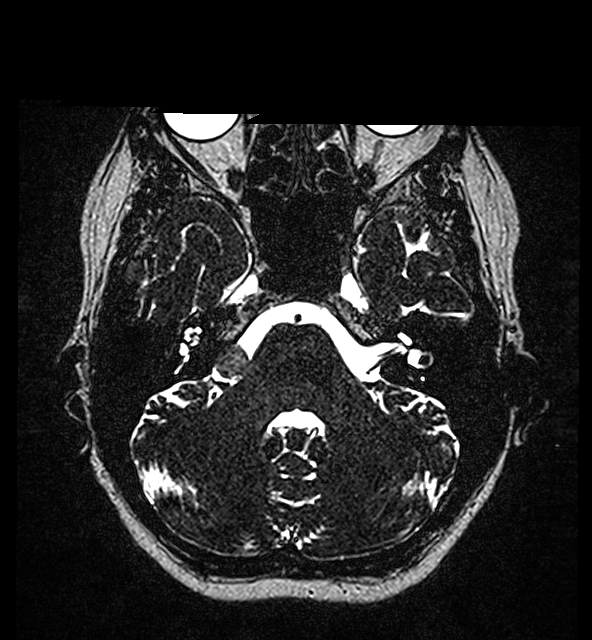
Axial MRI of the internal auditory canals at 1.5 T in a female patient, from routine clinical care. The patient's right is on the left of the image.
T2-weighted 3D SPACE, slice 33 of 72 (counted upward, 0.6 mm apart).
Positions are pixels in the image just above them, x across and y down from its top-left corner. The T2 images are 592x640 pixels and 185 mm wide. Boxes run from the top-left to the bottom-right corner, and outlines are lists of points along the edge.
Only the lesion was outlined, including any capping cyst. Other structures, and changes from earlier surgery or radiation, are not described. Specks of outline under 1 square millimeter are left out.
Right vestibular schwannoma (acoustic neuroma): outline [238,344], [229,345], [223,348], [220,352], [218,368], [221,372], [222,377], [224,378], [234,378], [242,374], [247,366], [246,352]. Longest in-plane diameter 11 mm, perpendicular width 9.4 mm. It is darker than the cerebrospinal fluid.
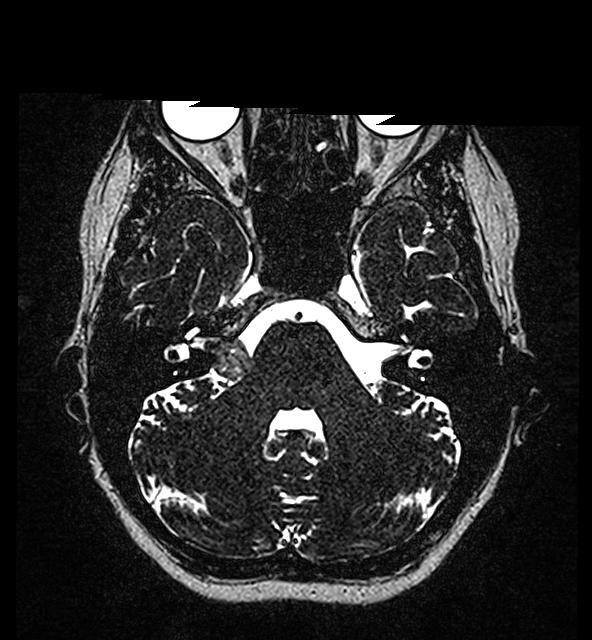
Slice 35 of 72.
Schwannoma, outline [206,341], [205,349], [215,356], [216,359], [213,366], [221,373], [221,375], [228,378], [238,378], [244,375], [250,368], [251,361], [242,341], [232,339]. Longest in-plane diameter 16 mm, perpendicular width 12 mm. Compared with the bright fluid it appears gray.
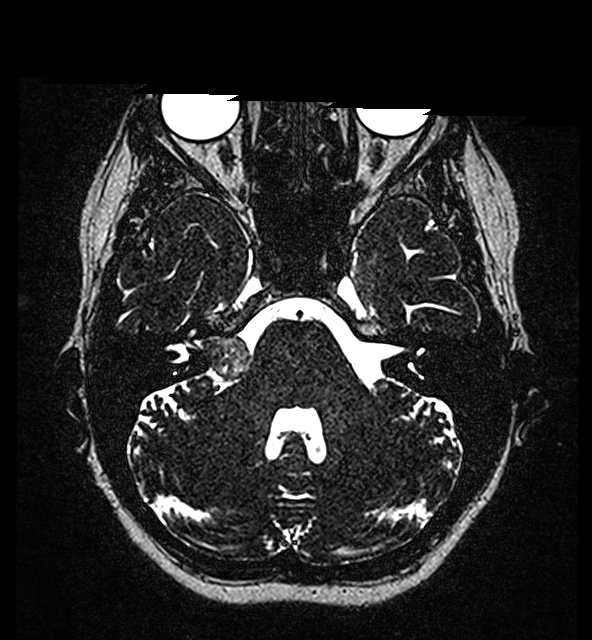
Slice 37 of 72.
Schwannoma, outline [202,341], [203,355], [214,371], [218,372], [223,378], [236,378], [247,373], [250,369], [252,357], [247,344], [241,338], [214,336]. Longest in-plane diameter 17 mm, perpendicular width 14 mm.
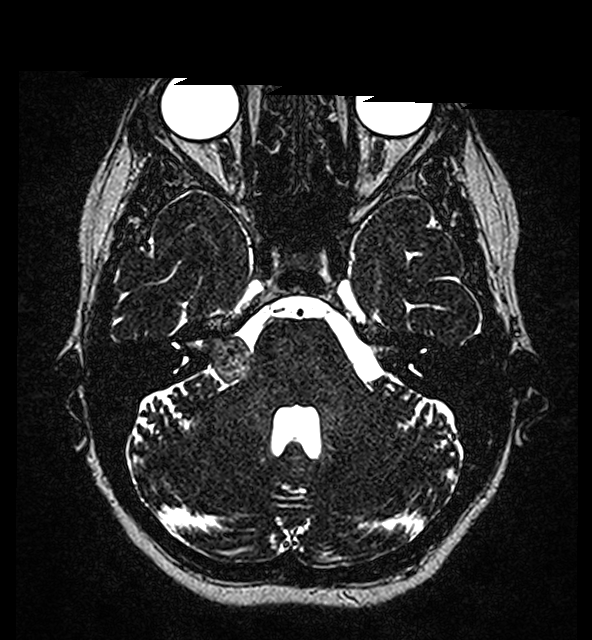
Slice 39 of 72.
Schwannoma, outline [188,345], [189,348], [213,358], [215,368], [225,381], [239,377], [241,372], [251,362], [251,349], [246,341], [241,338], [228,338], [225,340], [206,339]. Longest in-plane diameter 20 mm, perpendicular width 14 mm. It is darker than the cerebrospinal fluid.
Largest axial size 20 x 14 mm, craniocaudal extent 13 mm, volume 1.2 cm³ (from the T2 outlines on all slices).